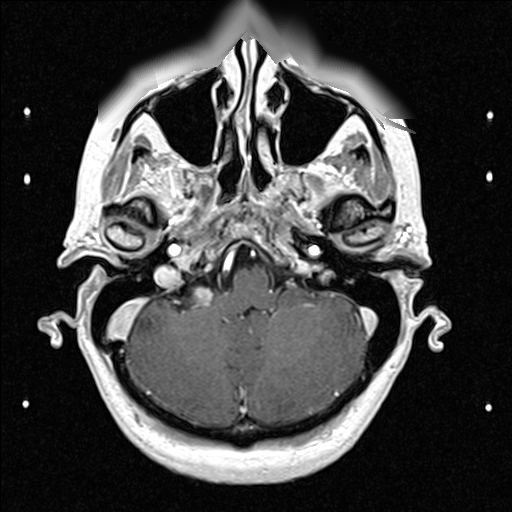
Axial MRI of the head at 1.5 T in a 64-year-old woman, acquired for Gamma Knife radiosurgery planning. The patient's right is on the left of the image.
Slice 26 of 120, T1-weighted with contrast (1.5 mm spacing, numbered from below).
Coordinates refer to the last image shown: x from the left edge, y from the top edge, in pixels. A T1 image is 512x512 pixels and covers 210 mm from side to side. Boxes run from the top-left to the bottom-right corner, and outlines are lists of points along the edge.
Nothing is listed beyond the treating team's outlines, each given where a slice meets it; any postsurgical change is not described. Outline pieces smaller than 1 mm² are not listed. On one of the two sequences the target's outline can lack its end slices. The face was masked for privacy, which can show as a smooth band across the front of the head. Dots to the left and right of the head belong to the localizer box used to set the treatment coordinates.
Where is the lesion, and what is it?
There is a right-sided vestibular schwannoma, outline [210,301], [204,302], [203,301], [199,301], [195,294], [196,289], [199,288], [209,289], [213,293]. On this slice it is 7.7 mm along its longest axis and 6.4 mm across. It is bright after contrast. This slice clips the lower edge of the tumor.
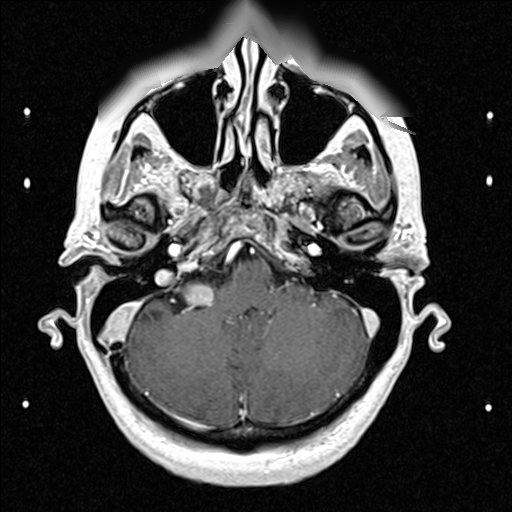
Slice 27 of 120, T1-weighted with contrast.
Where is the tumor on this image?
The tumor on this image: outline [213,300], [211,302], [206,305], [196,305], [192,304], [187,301], [186,297], [187,295], [189,286], [191,285], [203,286], [210,288], [214,294]. On this slice it is 12 mm along its longest axis and 9.4 mm across. It enhances strongly and fairly evenly.
These levels pass through the lower part of a right vestibular schwannoma that spans 22 mm from bottom to top.